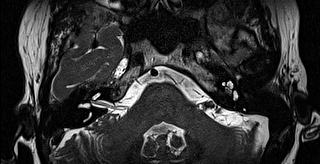
Axial 3 T MRI through the temporal bones and posterior fossa of a woman; standard radiological display.
Heavily T2-weighted image, slice 46/80 from the bottom; slice spacing 0.5 mm.
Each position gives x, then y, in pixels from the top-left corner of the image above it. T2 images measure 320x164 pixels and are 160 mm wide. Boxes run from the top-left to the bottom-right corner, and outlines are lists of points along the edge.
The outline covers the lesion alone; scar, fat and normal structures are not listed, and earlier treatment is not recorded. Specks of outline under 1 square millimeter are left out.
There is a left-sided acoustic neuroma (vestibular schwannoma), box left=219, top=89, right=230, bottom=95. On this slice it is 5.5 mm along its longest axis and 3.5 mm across. This slice clips the lower edge of the tumor.
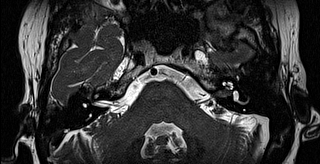
Slice 48 of 80, 1 mm higher.
The tumor on this image: box left=211, top=89, right=229, bottom=97. On this slice it is 9.3 mm along its longest axis and 3.2 mm across.
These levels pass through the lower part of a left acoustic neuroma (vestibular schwannoma) that spans 5.5 mm from bottom to top.